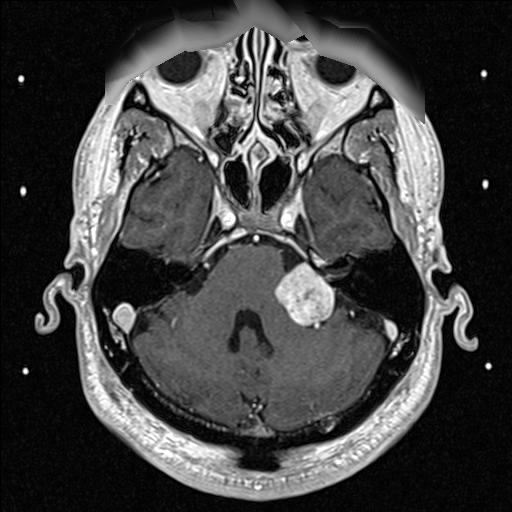
Axial MRI of the head at 1.5 T in a 60-year-old male patient, acquired for Gamma Knife radiosurgery planning. The patient's right is on the left of the image.
Slice 34 of 120, post-gadolinium T1-weighted (1.5 mm spacing, numbered from below).
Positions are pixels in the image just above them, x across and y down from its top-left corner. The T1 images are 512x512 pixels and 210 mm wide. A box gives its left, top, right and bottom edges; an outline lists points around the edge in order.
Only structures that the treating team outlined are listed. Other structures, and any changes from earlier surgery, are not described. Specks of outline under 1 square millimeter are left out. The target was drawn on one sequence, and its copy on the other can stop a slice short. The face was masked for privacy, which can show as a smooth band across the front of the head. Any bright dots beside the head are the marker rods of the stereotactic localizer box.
On the patient's left side there is a vestibular schwannoma (acoustic neuroma): outline [308,326], [300,325], [293,321], [275,294], [284,277], [304,262], [323,277], [334,292], [331,316], [324,320]. On this slice it is 26 mm along its longest axis and 24 mm across. It is bright after contrast.
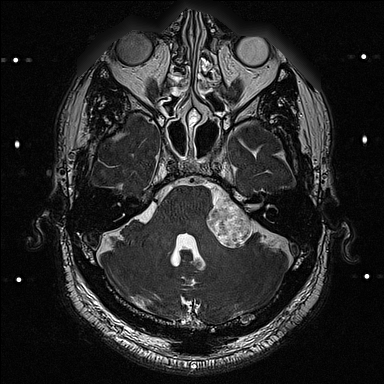
Nearly the same level, T2-weighted 3D turbo spin-echo, slice 21/40.
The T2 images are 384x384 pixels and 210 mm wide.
The tumor on this image: outline [249,236], [243,242], [230,246], [225,245], [217,239], [207,224], [207,219], [214,208], [223,201], [230,199], [250,219]. On this slice it is 26 mm along its longest axis and 24 mm across.
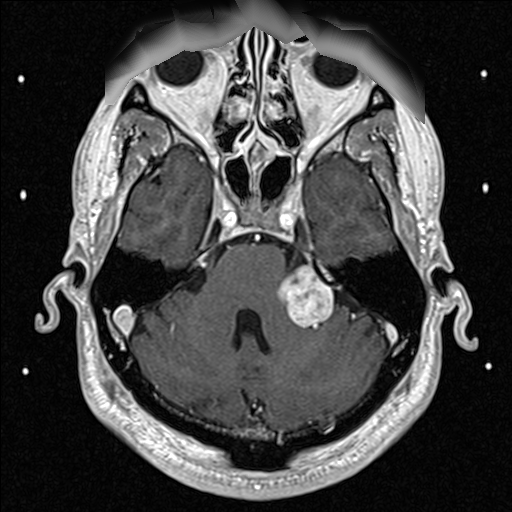
Post-gadolinium T1-weighted, one slice higher (35/120).
The tumor on this image: outline [308,265], [312,266], [322,282], [331,288], [332,312], [325,321], [305,328], [291,319], [287,302], [282,301], [277,293], [285,279], [296,274], [299,268]. On this slice it is 26 mm along its longest axis and 23 mm across.
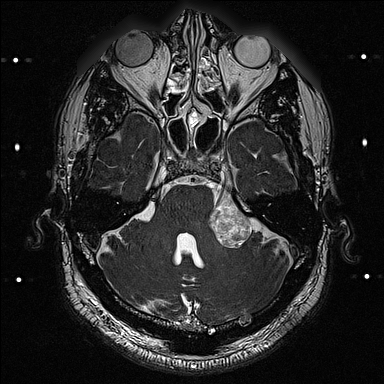
Nearly the same level, T2-weighted 3D turbo spin-echo, slice 22/40.
The tumor on this image: outline [249,236], [244,242], [230,247], [221,244], [216,236], [215,228], [212,227], [209,222], [212,213], [222,207], [227,201], [234,201], [240,211], [248,218], [250,223]. On this slice it is 26 mm along its longest axis and 22 mm across.
These levels pass through the middle part of a left vestibular schwannoma (acoustic neuroma) that spans 27 mm from bottom to top.